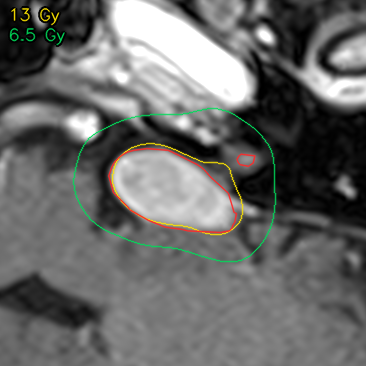
Close-up axial MR images (50 mm field) with the lines of a single-session Gamma Knife plan; 64-year-old female patient, patient's left on the viewer's right.
T1-weighted with contrast, lower part of the target.
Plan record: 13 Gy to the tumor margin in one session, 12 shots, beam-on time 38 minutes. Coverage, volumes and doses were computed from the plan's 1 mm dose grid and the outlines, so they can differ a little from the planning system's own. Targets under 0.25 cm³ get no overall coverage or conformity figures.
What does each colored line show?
A left vestibular schwannoma (acoustic neuroma) is outlined in red. The prescription dose of 13 Gy is drawn in yellow and the 6.5 Gy isodose in green. The prescription line covers about 95% of the target on this slice.
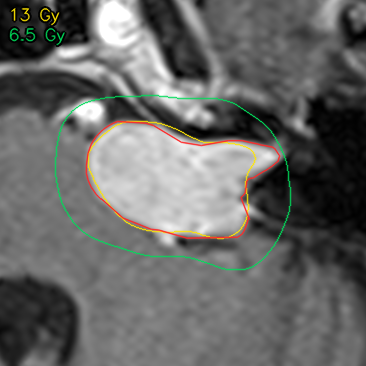
T1-weighted with contrast, largest cross-section of the target.
The prescription line covers about 92% of the target on this slice.
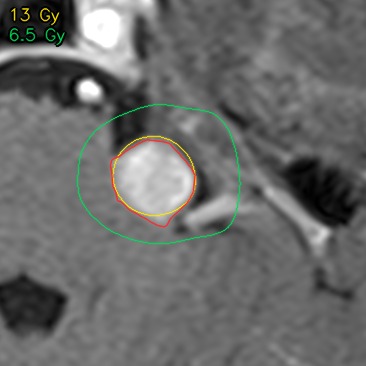
Upper level, T1-weighted with contrast.
The prescription line covers about 92% of the target on this slice.
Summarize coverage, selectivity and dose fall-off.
The 13 Gy line is the 50% isodose (maximum about 26 Gy). It encloses 3.2 cm³ and covers about 94% of the 3.0 cm³ target, with selectivity near 0.91, a Paddick index near 0.86 and a gradient index near 2.8.